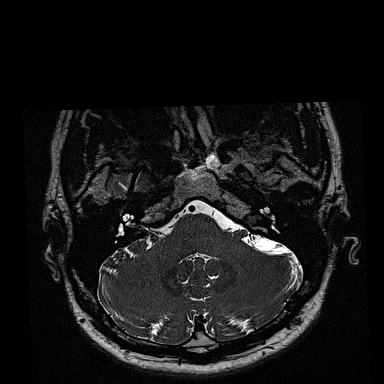
Axial MRI of the internal auditory canals at 3 T in a man, from routine clinical care. The patient's right is on the left of the image.
Heavily T2-weighted, slice 35 of 72 (counted upward, 0.5 mm apart).
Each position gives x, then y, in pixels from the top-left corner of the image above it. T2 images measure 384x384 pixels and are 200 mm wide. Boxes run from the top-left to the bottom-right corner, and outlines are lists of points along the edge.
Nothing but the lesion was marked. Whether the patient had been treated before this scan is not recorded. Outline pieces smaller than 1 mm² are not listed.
Vestibular schwannoma on the left, box left=247, top=215, right=262, bottom=225. On this slice it is 8.5 mm along its longest axis and 5.9 mm across. It is darker than the cerebrospinal fluid.
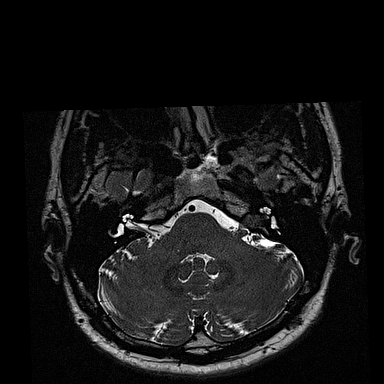
Slice 37 of 72, 1 mm higher.
Schwannoma, box left=243, top=213, right=267, bottom=228. On this slice it is 14 mm along its longest axis and 9.2 mm across.
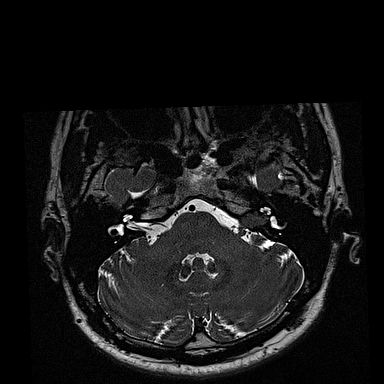
Slice 39 of 72, 1 mm higher.
Schwannoma, box left=241, top=211, right=270, bottom=230. On this slice it is 16 mm along its longest axis and 9.1 mm across.
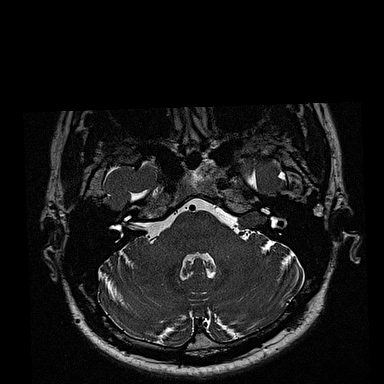
Slice 41 of 72, 1 mm higher.
Schwannoma, box left=239, top=210, right=270, bottom=229. On this slice it is 16 mm along its longest axis and 9.7 mm across. Compared with the bright fluid it appears gray.
These levels pass through the lower part of a left vestibular schwannoma that spans 6.5 mm from bottom to top.